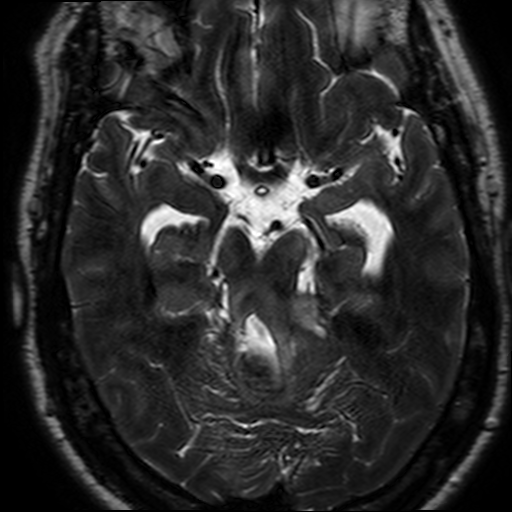
Axial MRI of the internal auditory canals at 3 T in a man, from routine clinical care. The patient's right is on the left of the image. The slices are somewhat oblique; heights and depths follow the stack.
Slice 52 of 60, T2-weighted (0.8 mm spacing, numbered from below).
FINDINGS:
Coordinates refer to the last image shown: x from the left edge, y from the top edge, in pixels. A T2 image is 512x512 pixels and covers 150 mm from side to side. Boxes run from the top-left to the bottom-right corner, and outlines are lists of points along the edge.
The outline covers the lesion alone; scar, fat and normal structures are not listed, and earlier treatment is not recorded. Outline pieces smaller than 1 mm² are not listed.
There is a left-sided acoustic neuroma (vestibular schwannoma), box (x1=289 y1=293 x2=328 y2=341). It measures 16 x 10 mm on this slice (longest diameter and the width at right angles to it). Its signal is lower than that of CSF on this sequence.
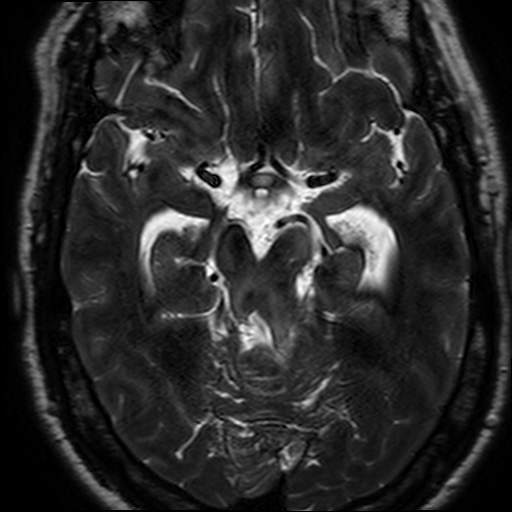
Slice 54 of 60.
The tumor on this image: box (x1=292 y1=308 x2=318 y2=328). It measures 7.9 x 5.6 mm on this slice (longest diameter and the width at right angles to it). It is darker than the cerebrospinal fluid. This slice clips the upper edge of the tumor.
Impression:
These levels pass through the upper part of the tumor, which is 33 mm tall in all.